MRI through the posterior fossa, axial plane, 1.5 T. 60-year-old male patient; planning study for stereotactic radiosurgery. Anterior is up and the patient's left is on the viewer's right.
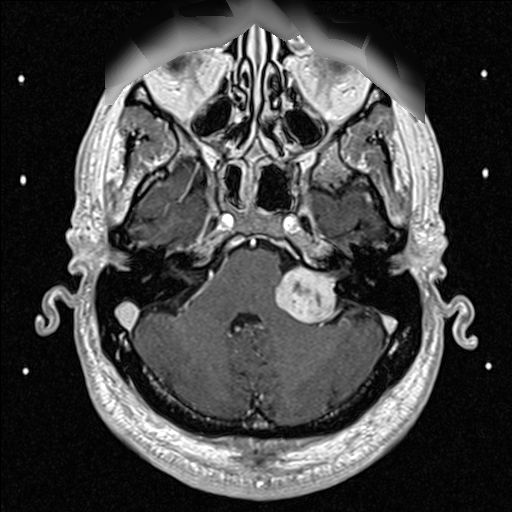
Contrast-enhanced T1-weighted image, slice 31/120 from the bottom; slice spacing 1.5 mm.
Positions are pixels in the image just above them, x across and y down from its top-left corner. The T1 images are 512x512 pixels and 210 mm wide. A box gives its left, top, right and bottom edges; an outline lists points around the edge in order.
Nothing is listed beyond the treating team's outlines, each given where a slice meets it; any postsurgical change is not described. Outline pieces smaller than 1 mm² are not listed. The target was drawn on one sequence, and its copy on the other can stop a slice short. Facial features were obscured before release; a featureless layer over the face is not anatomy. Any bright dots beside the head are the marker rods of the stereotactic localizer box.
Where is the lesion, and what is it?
On the patient's left side there is a vestibular schwannoma: box [275, 266, 336, 323]. It measures 26 x 24 mm on this slice (longest diameter and the width at right angles to it). It enhances and is brighter than brain.
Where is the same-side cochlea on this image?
Left cochlea: box [339, 260, 352, 268].
This level passes through the middle part of the tumor, which is 27 mm tall in all.
The shortest distance from the tumor to the cochlea, over all slices, is 4.6 mm.